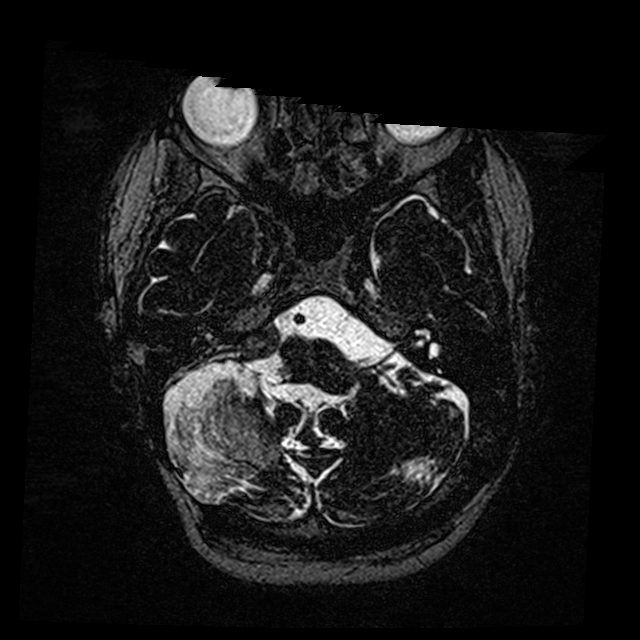
Routine clinical MRI of the inner ear region (axial, 1.5 T), man; right side of the patient on the left. The slices are somewhat oblique; heights and depths follow the stack.
Heavily T2-weighted, slice 33 of 72 (counted upward, 0.6 mm apart).
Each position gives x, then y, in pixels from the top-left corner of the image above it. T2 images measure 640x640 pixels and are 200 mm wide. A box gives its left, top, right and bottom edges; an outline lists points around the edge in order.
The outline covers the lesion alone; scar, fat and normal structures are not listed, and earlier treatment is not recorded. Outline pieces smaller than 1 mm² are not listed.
There is a right-sided vestibular schwannoma, box x1=241, y1=327, x2=279, y2=360. Longest in-plane diameter 14 mm, perpendicular width 9.3 mm. Its signal is lower than that of CSF on this sequence.
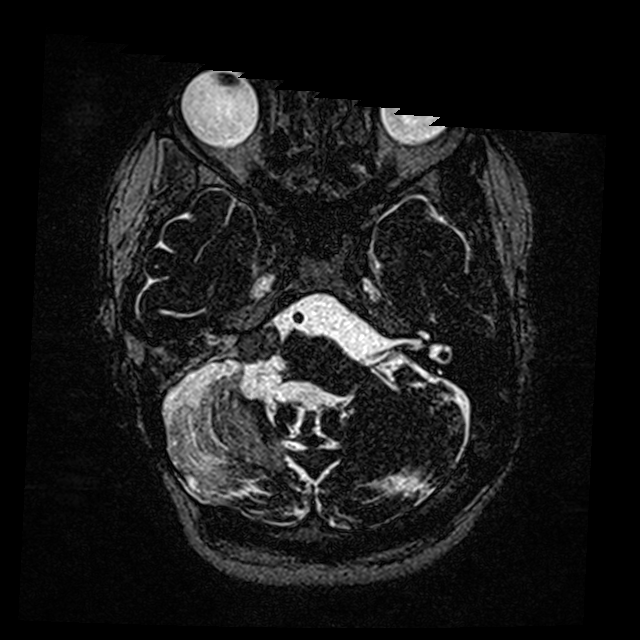
Slice 35 of 72.
Tumor: box x1=236, y1=322, x2=281, y2=363. Longest in-plane diameter 15 mm, perpendicular width 11 mm. Its signal is lower than that of CSF on this sequence.
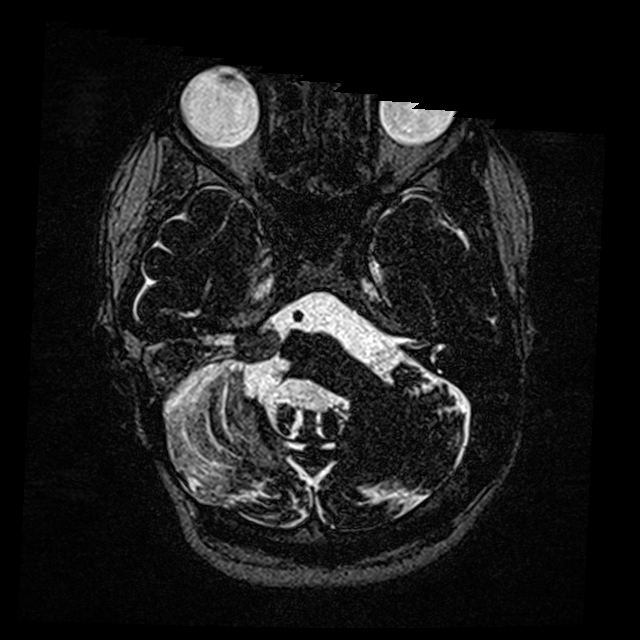
Slice 37 of 72.
Tumor: box x1=235, y1=321, x2=282, y2=362. Longest in-plane diameter 15 mm, perpendicular width 12 mm. Its signal is lower than that of CSF on this sequence.
These levels pass through the lower part of a right vestibular schwannoma that spans 13 mm from bottom to top.